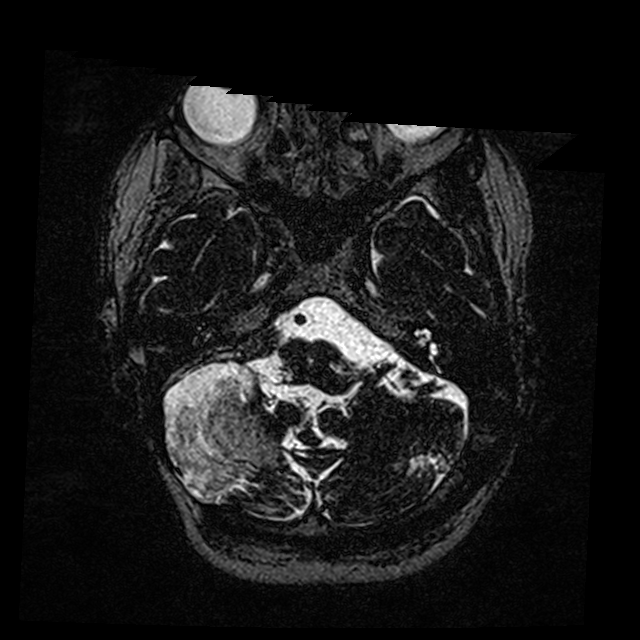
Axial MRI of the internal auditory canals at 1.5 T in a man, from routine clinical care. The patient's right is on the left of the image. The slices are somewhat oblique; heights and depths follow the stack.
Slice 32 of 72, heavily T2-weighted (0.6 mm spacing, numbered from below).
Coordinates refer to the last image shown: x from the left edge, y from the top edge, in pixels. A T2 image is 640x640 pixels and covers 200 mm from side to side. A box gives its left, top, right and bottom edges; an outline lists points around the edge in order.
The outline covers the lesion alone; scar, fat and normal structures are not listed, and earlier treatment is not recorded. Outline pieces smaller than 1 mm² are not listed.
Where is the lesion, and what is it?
Right acoustic neuroma (vestibular schwannoma): outline (273,329), (265,329), (261,332), (257,332), (249,336), (239,346), (239,357), (244,361), (258,360), (274,352), (279,343), (279,337). On this slice it is 14 mm along its longest axis and 8.4 mm across. It is darker than the cerebrospinal fluid.
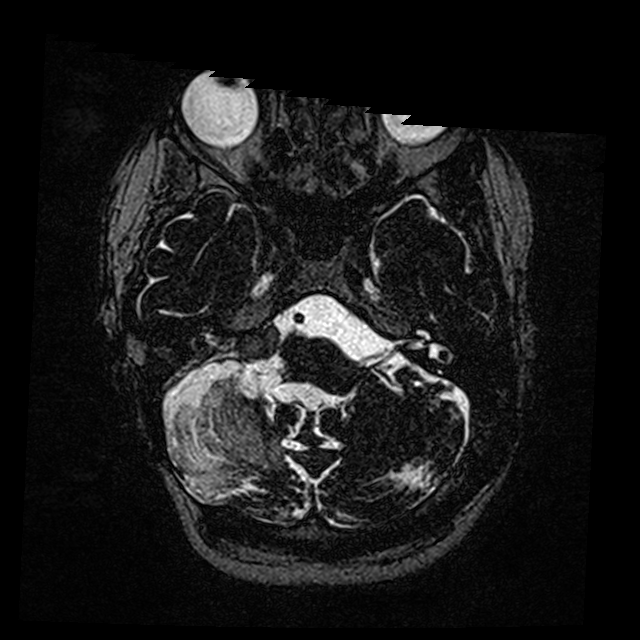
Slice 34 of 72, 1.2 mm higher.
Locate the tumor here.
Tumor: outline (280,328), (276,327), (273,322), (265,321), (255,330), (255,332), (247,334), (244,338), (240,339), (237,348), (242,360), (262,360), (275,354), (281,339). On this slice it is 16 mm along its longest axis and 11 mm across. It is darker than the cerebrospinal fluid.
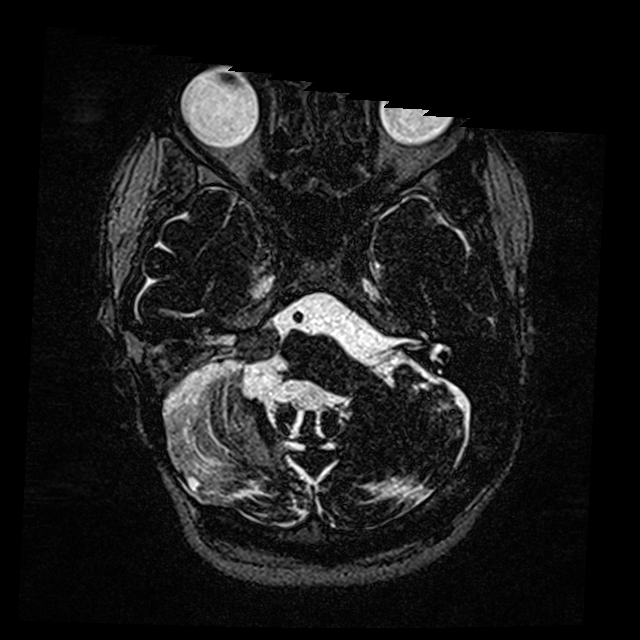
Slice 36 of 72, 1.2 mm higher.
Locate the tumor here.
Tumor: outline (273,322), (265,321), (262,329), (237,339), (234,349), (239,360), (254,363), (276,354), (281,343), (281,335), (278,330), (275,329). On this slice it is 16 mm along its longest axis and 12 mm across. Its signal is lower than that of CSF on this sequence.
These levels pass through the lower part of a right acoustic neuroma (vestibular schwannoma) that spans 13 mm from bottom to top.